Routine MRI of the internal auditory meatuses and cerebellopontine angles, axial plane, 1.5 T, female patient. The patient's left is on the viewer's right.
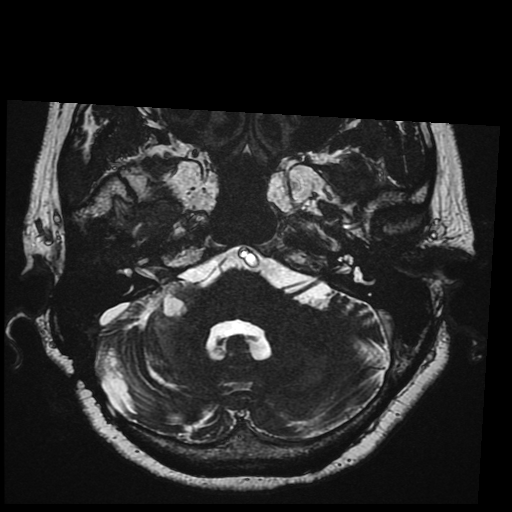
High-resolution T2-weighted (FIESTA) image, slice 28/64 from the bottom; slice spacing 0.5 mm.
FINDINGS:
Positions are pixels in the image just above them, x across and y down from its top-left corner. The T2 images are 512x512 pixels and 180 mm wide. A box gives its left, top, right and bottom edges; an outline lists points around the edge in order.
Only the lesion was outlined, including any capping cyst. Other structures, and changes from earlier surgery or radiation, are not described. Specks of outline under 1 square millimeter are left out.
There is a right-sided vestibular schwannoma, outline (157,273), (157,276), (160,278), (160,280), (164,284), (166,284), (168,282), (171,283), (173,281), (178,281), (177,274), (173,273), (173,272), (170,272), (169,270), (160,269). On this slice it is 7.8 mm along its longest axis and 5.2 mm across.
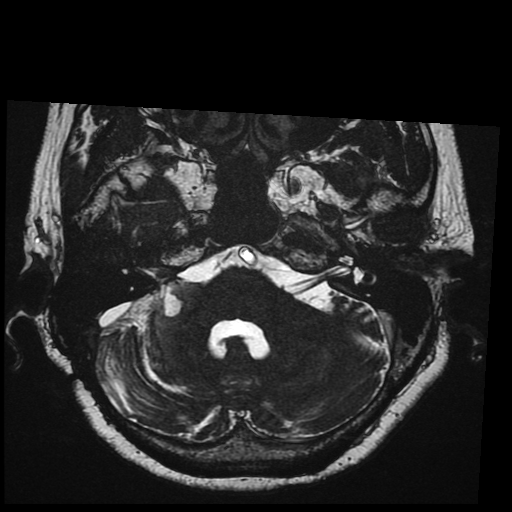
Slice 30 of 64.
The tumor on this image: outline (156,271), (156,276), (157,276), (157,279), (159,282), (167,283), (167,282), (171,282), (177,278), (177,271), (175,271), (173,269), (159,268). On this slice it is 7.7 mm along its longest axis and 5.8 mm across. Compared with the bright fluid it appears gray.
Summary:
These levels pass through the middle part of a right vestibular schwannoma that spans 12 mm from bottom to top.